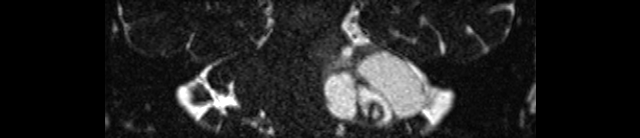
Coronal 1.5 T MRI through the temporal bones and posterior fossa of a male patient; standard radiological display. These are multiplanar reformats.
Slice 56 of 100, T2-weighted 3D SPACE (0.4 mm spacing, numbered from anterior to posterior).
FINDINGS:
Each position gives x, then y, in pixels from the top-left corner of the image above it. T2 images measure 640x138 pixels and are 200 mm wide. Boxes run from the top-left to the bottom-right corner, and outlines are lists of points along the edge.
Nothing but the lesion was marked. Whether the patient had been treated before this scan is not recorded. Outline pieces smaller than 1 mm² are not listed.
Vestibular schwannoma on the left, box left=320, top=46, right=426, bottom=130. It measures 35 x 29 mm on this slice (longest diameter and the width at right angles to it).
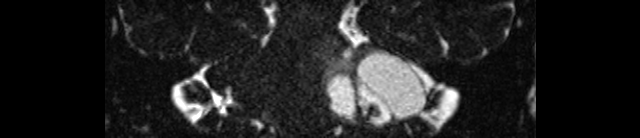
Slice 59 of 100.
Tumor: box left=321, top=46, right=427, bottom=130. It measures 35 x 28 mm on this slice (longest diameter and the width at right angles to it).
Summary:
The tumor is at its largest in this plane on slice 56: 35 x 29 mm. Over all slices it spans 34 mm from front to back, with a volume of 13.9 cm³.